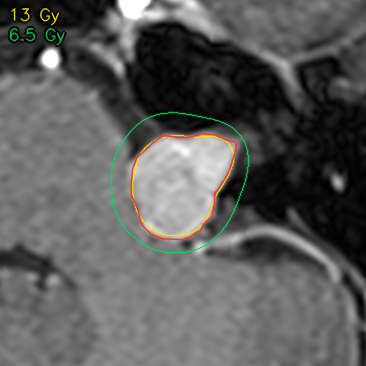
Gamma Knife treatment plan for a 45-year-old woman, shown on enlarged axial MRI (50 mm across). The patient's right is on the left of the image.
Level of the largest cross-section, contrast-enhanced T1-weighted 3D gradient-echo.
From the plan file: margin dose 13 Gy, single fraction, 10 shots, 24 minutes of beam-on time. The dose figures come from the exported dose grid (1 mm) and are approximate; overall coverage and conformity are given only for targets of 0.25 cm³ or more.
Red: the target, a left acoustic neuroma (vestibular schwannoma). Yellow: the 13 Gy prescription isodose line. Green: the 6.5 Gy line, half the prescription. On this slice about 95% of the target is inside the prescription isodose.
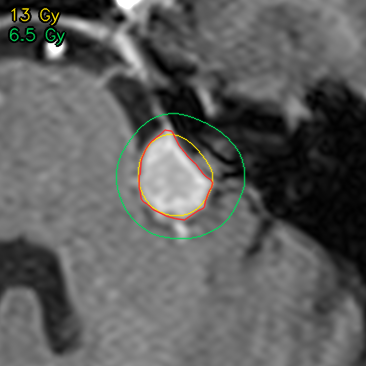
Upper level, contrast-enhanced T1-weighted 3D gradient-echo.
On this slice about 95% of the target is inside the prescription isodose.
Target 1.1 cm³; prescription isodose volume 1.1 cm³; coverage ~93%; selectivity ~0.93; Paddick conformity index ~0.87; gradient index ~2.7; maximum dose ~28 Gy (prescription at the 46% isodose).